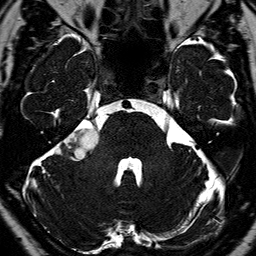
Routine MRI of the internal auditory meatuses and cerebellopontine angles, axial plane, 1.5 T, man. The patient's left is on the viewer's right.
T2-weighted 3D DRIVE image, slice 27/40 from the bottom; slice spacing 0.7 mm.
FINDINGS:
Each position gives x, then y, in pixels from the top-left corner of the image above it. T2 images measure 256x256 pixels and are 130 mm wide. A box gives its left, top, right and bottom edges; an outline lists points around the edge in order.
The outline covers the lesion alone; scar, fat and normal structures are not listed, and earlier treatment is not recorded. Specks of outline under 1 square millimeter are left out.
Vestibular schwannoma on the right, box [61, 129, 100, 161]. On this slice it is 22 mm along its longest axis and 15 mm across.
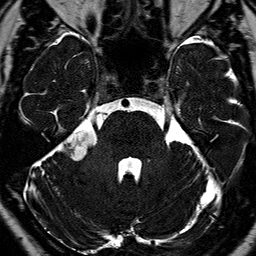
1.4 mm higher: slice 29/40.
Tumor: box [62, 130, 98, 161]. On this slice it is 19 mm along its longest axis and 15 mm across.
Summary:
These levels pass through the upper part of a right vestibular schwannoma that spans 24 mm from bottom to top.